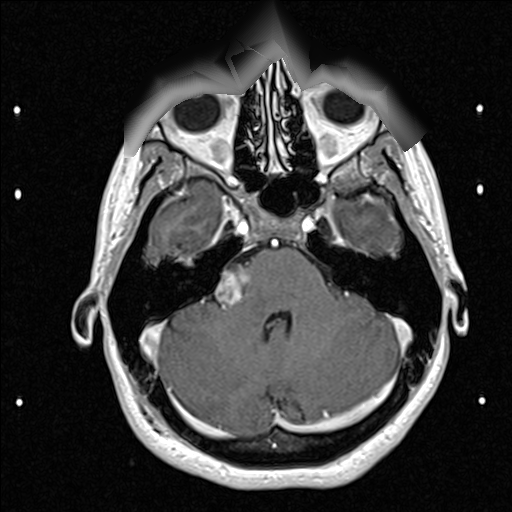
Stereotactic planning MRI (1.5 T), axial, 39-year-old female patient. Standard radiological display.
Contrast-enhanced T1-weighted 3D gradient-echo, slice 40 of 120 (counted upward, 1.5 mm apart).
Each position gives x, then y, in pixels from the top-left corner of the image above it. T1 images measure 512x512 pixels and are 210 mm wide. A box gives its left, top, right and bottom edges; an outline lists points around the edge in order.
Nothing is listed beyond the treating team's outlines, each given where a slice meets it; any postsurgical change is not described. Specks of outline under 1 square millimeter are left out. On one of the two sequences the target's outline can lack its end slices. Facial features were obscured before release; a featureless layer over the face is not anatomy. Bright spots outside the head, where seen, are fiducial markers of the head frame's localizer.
Acoustic neuroma (vestibular schwannoma) on the right, outline [244,264], [249,268], [251,274], [250,283], [246,297], [231,307], [228,308], [221,305], [216,299], [215,290], [220,281], [224,267], [226,264], [233,263]. It measures 19 x 14 mm on this slice (longest diameter and the width at right angles to it). The enhancement is patchy, and part of the lesion stays darker.
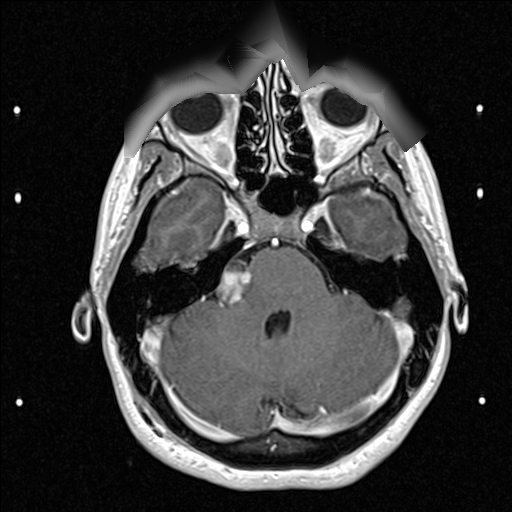
Next slice up, contrast-enhanced T1-weighted 3D gradient-echo (41 of 120).
Tumor: outline [227,307], [216,298], [215,290], [221,283], [227,264], [236,262], [251,272], [252,277], [250,286], [240,302], [234,306]. It measures 19 x 14 mm on this slice (longest diameter and the width at right angles to it). Enhancement is heterogeneous, with some poorly enhancing parts.
These levels pass through the middle part of the tumor, which is 27 mm tall in all.